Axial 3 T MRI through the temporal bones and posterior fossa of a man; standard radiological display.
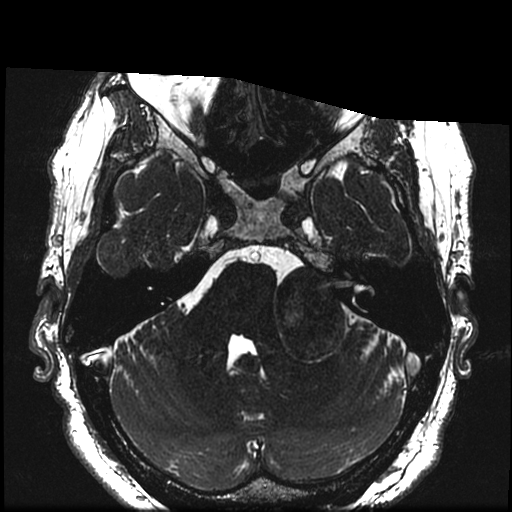
FIESTA image, slice 43/72 from the bottom; slice spacing 0.5 mm.
FINDINGS:
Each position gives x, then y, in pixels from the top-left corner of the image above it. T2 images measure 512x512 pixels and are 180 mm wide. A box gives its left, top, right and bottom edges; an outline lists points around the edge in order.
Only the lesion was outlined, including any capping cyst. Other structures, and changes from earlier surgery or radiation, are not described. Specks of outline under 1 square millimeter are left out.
Vestibular schwannoma (acoustic neuroma) on the left, outline (x=297, y=269), (x=285, y=275), (x=276, y=289), (x=275, y=310), (x=283, y=345), (x=291, y=356), (x=306, y=362), (x=329, y=359), (x=343, y=342), (x=346, y=316), (x=331, y=284), (x=320, y=272), (x=309, y=268). Longest in-plane diameter 34 mm, perpendicular width 24 mm. Compared with the bright fluid it appears gray.
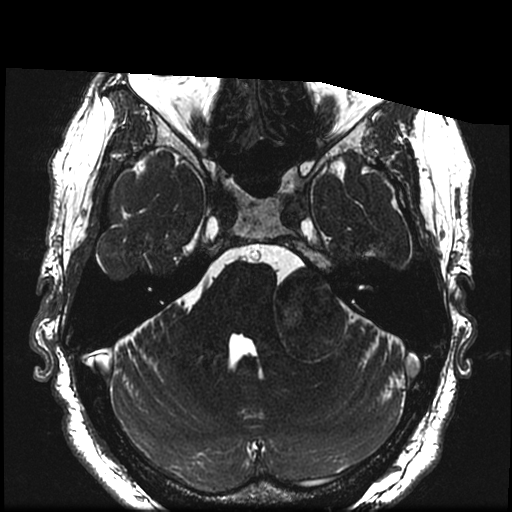
1 mm higher: slice 45/72.
Tumor: outline (x=305, y=268), (x=288, y=274), (x=279, y=282), (x=275, y=290), (x=275, y=317), (x=279, y=338), (x=286, y=351), (x=297, y=361), (x=317, y=362), (x=341, y=344), (x=347, y=316), (x=328, y=281), (x=315, y=270). Longest in-plane diameter 33 mm, perpendicular width 25 mm. Compared with the bright fluid it appears gray.
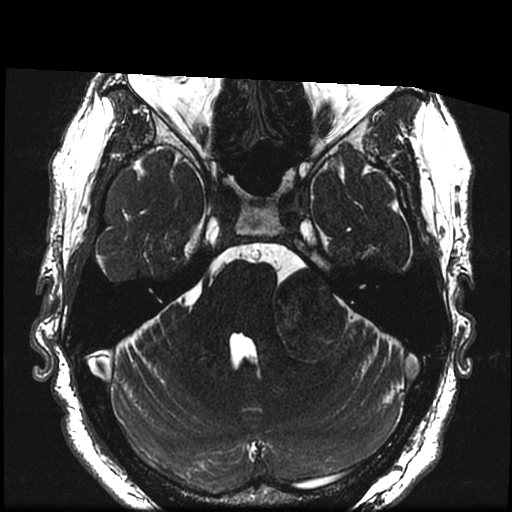
1 mm higher: slice 47/72.
Tumor: outline (x=308, y=268), (x=290, y=275), (x=276, y=288), (x=274, y=320), (x=281, y=342), (x=290, y=356), (x=304, y=361), (x=319, y=361), (x=332, y=356), (x=337, y=350), (x=347, y=322), (x=347, y=311), (x=324, y=279). Longest in-plane diameter 33 mm, perpendicular width 26 mm. Compared with the bright fluid it appears gray.
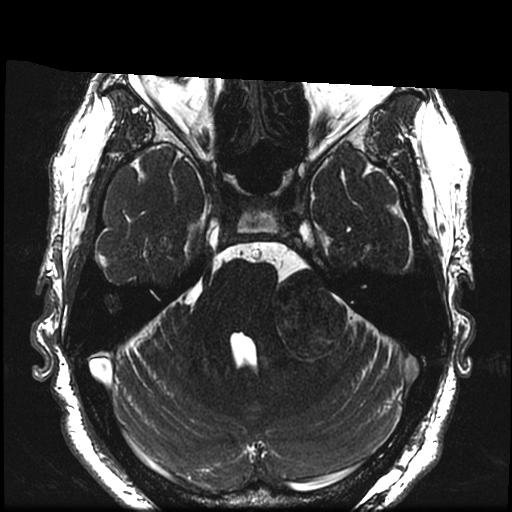
1 mm higher: slice 49/72.
Tumor: outline (x=304, y=270), (x=286, y=278), (x=275, y=290), (x=273, y=306), (x=275, y=326), (x=286, y=347), (x=297, y=358), (x=311, y=361), (x=333, y=352), (x=346, y=333), (x=347, y=311), (x=339, y=300), (x=322, y=288), (x=315, y=273). Longest in-plane diameter 32 mm, perpendicular width 26 mm.
Summary:
These levels pass through the middle part of the tumor, which is 28 mm tall in all.